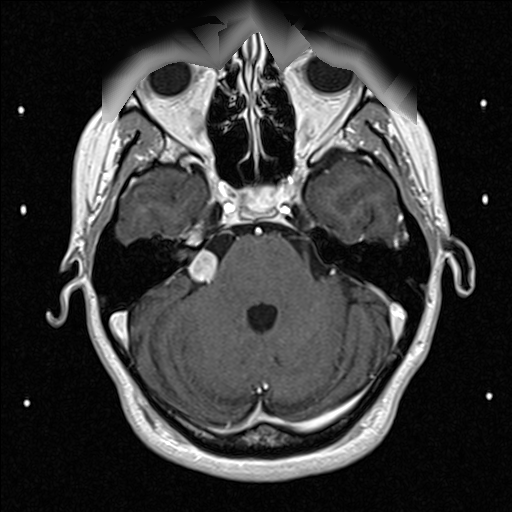
MRI through the posterior fossa, axial plane, 1.5 T. 39-year-old female patient; planning study for stereotactic radiosurgery. Anterior is up and the patient's left is on the viewer's right.
T1-weighted with contrast image, slice 49/120 from the bottom; slice spacing 1.5 mm.
Findings:
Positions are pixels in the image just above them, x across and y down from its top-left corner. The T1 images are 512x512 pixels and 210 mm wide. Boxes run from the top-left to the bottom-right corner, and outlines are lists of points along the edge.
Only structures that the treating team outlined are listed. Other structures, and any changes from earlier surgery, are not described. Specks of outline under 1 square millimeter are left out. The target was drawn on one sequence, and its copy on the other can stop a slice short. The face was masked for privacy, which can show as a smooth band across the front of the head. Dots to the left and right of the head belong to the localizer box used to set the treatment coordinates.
Right acoustic neuroma (vestibular schwannoma): outline (205 250), (212 253), (216 258), (217 261), (216 272), (213 279), (206 281), (198 281), (192 278), (188 267), (199 252). Longest in-plane diameter 13 mm, perpendicular width 12 mm. It enhances strongly and fairly evenly.
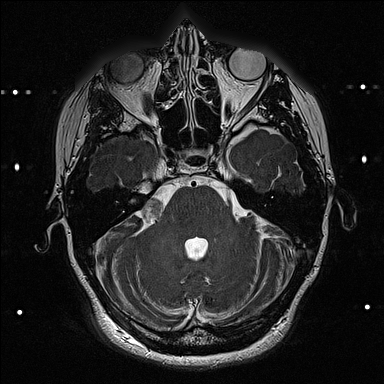
Nearly the same level, high-resolution T2-weighted, slice 22/40.
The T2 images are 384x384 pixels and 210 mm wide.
The tumor on this image: outline (160 200), (163 205), (162 213), (159 218), (152 220), (145 218), (141 210), (148 200), (151 197), (153 197). Longest in-plane diameter 13 mm, perpendicular width 11 mm. Its signal is lower than that of CSF on this sequence.
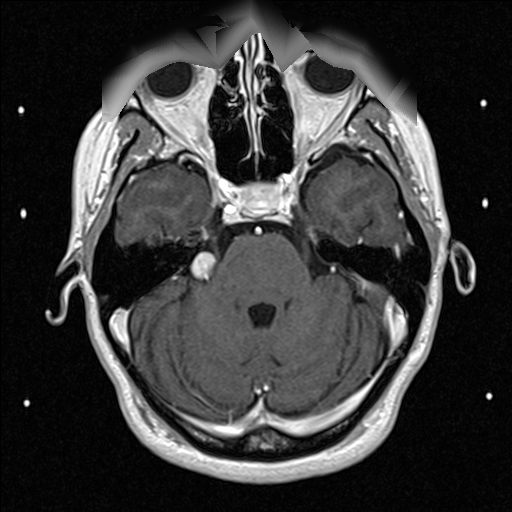
Slice 50 of 120, T1-weighted with contrast.
The tumor on this image: outline (215 258), (215 262), (211 272), (208 275), (202 279), (195 276), (192 271), (192 265), (198 254), (201 252), (209 253), (213 255). Longest in-plane diameter 12 mm, perpendicular width 8.6 mm.
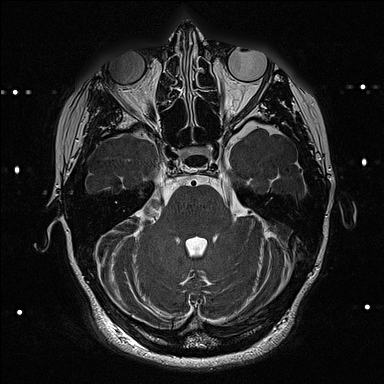
Nearly the same level, high-resolution T2-weighted, slice 23/40.
The tumor on this image: outline (159 201), (161 204), (157 213), (151 218), (147 216), (144 211), (147 202), (151 199), (156 199). Longest in-plane diameter 11 mm, perpendicular width 8.1 mm. Compared with the bright fluid it appears gray.
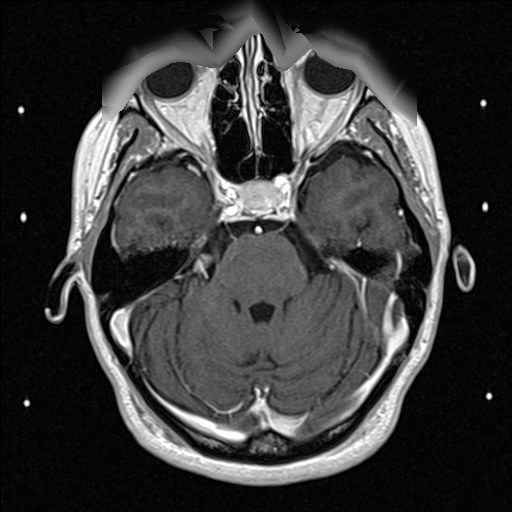
Slice 51 of 120, T1-weighted with contrast.
The tumor on this image: outline (197 270), (195 268), (196 262), (201 254), (207 255), (210 259), (208 265), (202 270). Longest in-plane diameter 7.2 mm, perpendicular width 5 mm. It enhances and is brighter than brain. The tumor's outline ends on this slice.
IMPRESSION:
These levels pass through the upper part of a right acoustic neuroma (vestibular schwannoma) that spans 15 mm from bottom to top.